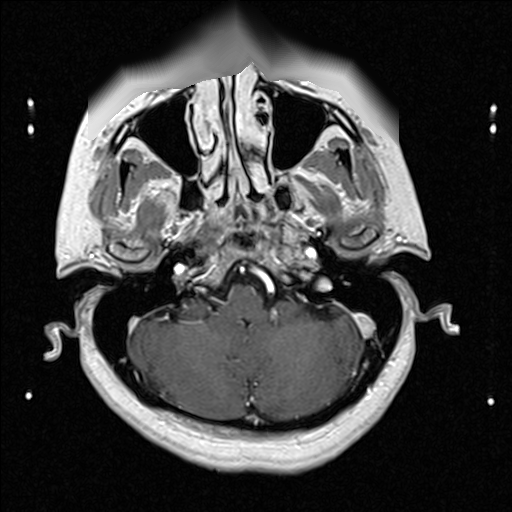
58-year-old female patient. Axial 1.5 T MRI through the skull base and posterior fossa, done to plan Gamma Knife treatment; right side of the patient on the left.
Slice 25 of 120, contrast-enhanced T1-weighted 3D gradient-echo (1.5 mm spacing, numbered from below).
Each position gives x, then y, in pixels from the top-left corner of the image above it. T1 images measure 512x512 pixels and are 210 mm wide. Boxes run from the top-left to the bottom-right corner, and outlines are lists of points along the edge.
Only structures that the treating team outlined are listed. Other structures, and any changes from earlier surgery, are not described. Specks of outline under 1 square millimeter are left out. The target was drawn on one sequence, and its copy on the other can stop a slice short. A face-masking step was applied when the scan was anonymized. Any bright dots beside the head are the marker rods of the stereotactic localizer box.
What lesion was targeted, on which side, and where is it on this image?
There is a left-sided vestibular schwannoma (acoustic neuroma), box {"x1": 299, "y1": 271, "x2": 313, "y2": 280}. Longest in-plane diameter 13 mm, perpendicular width 5 mm. It enhances and is brighter than brain. The tumor's outline begins on this slice and continues upward.
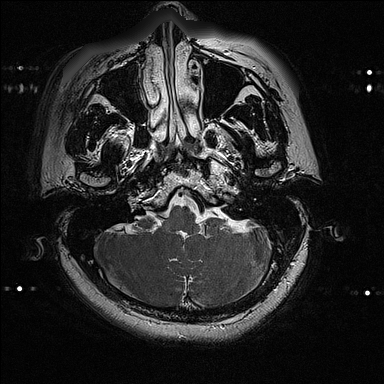
Thin-slice T2-weighted TSE image at about the same level (slice 12 of 40).
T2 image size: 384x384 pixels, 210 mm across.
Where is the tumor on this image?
Schwannoma, 2 parts, box {"x1": 222, "y1": 194, "x2": 234, "y2": 202}; box {"x1": 212, "y1": 209, "x2": 218, "y2": 213}.
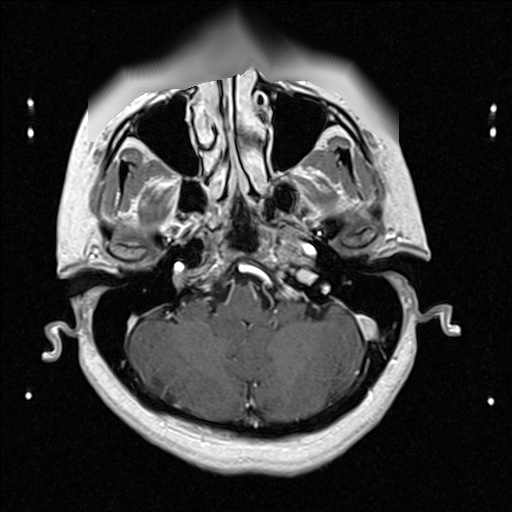
Next slice up, contrast-enhanced T1-weighted 3D gradient-echo (26 of 120).
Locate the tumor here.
Schwannoma, 2 parts, box {"x1": 295, "y1": 268, "x2": 318, "y2": 285}; box {"x1": 280, "y1": 284, "x2": 297, "y2": 299}. It enhances strongly and fairly evenly.
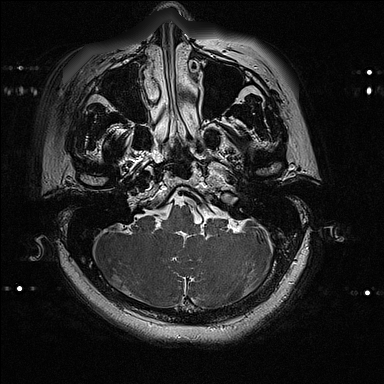
Thin-slice T2-weighted TSE image at about the same level (slice 13 of 40).
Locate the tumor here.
Schwannoma, box {"x1": 215, "y1": 192, "x2": 238, "y2": 208}. Longest in-plane diameter 13 mm, perpendicular width 8.9 mm. It is darker than the cerebrospinal fluid.
These levels pass through the lower part of the tumor, which is 21 mm tall in all.